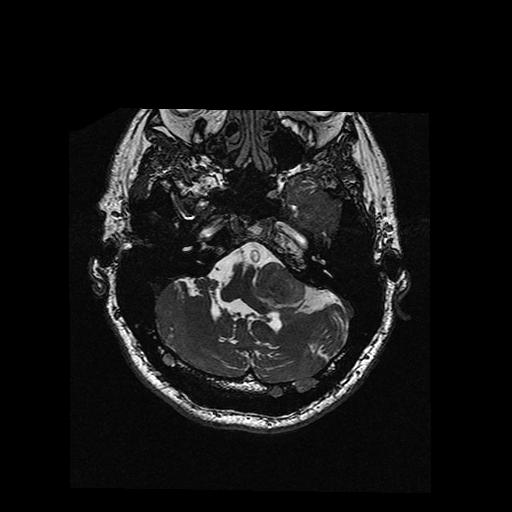
Axial 1.5 T MRI through the temporal bones and posterior fossa of a male patient; standard radiological display.
FIESTA, slice 48 of 144 (counted upward, 0.4 mm apart).
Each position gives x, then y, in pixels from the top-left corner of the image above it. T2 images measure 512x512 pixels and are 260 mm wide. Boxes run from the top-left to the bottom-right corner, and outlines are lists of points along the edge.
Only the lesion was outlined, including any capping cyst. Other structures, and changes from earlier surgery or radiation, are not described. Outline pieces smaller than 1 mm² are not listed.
There is a left-sided acoustic neuroma (vestibular schwannoma), outline (263, 265), (258, 272), (255, 287), (257, 296), (263, 302), (270, 306), (293, 304), (301, 301), (305, 294), (305, 285), (289, 275), (288, 270), (284, 270), (276, 261). On this slice it is 26 mm along its longest axis and 21 mm across. It is darker than the cerebrospinal fluid.
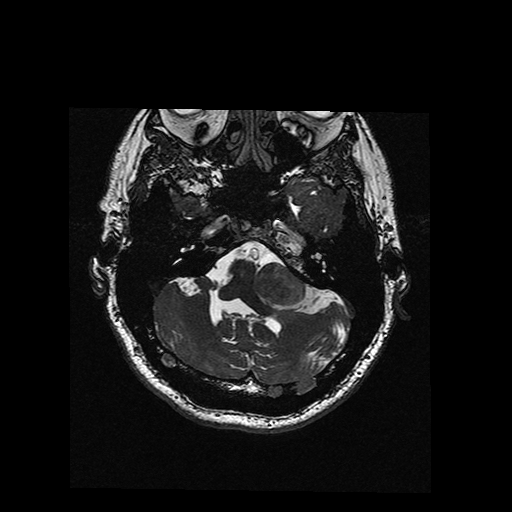
1.2 mm higher: slice 51/144.
The tumor on this image: outline (254, 277), (254, 291), (264, 303), (288, 307), (296, 305), (306, 298), (306, 285), (295, 276), (292, 276), (280, 264), (275, 262), (267, 263). On this slice it is 28 mm along its longest axis and 21 mm across. It is darker than the cerebrospinal fluid.
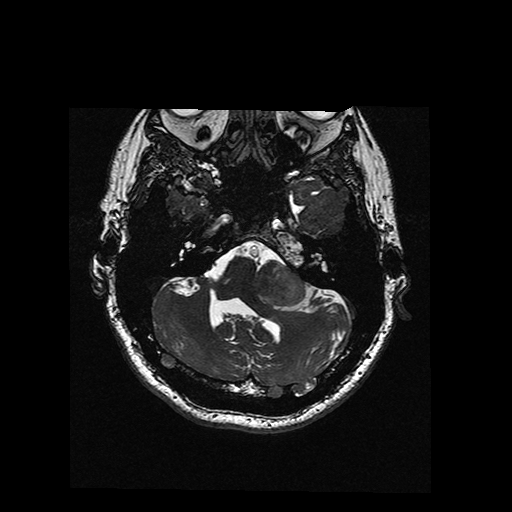
1.2 mm higher: slice 54/144.
The tumor on this image: outline (266, 261), (266, 264), (254, 276), (253, 286), (257, 296), (269, 305), (297, 305), (305, 297), (305, 285), (302, 280), (284, 264), (276, 260). On this slice it is 28 mm along its longest axis and 22 mm across.
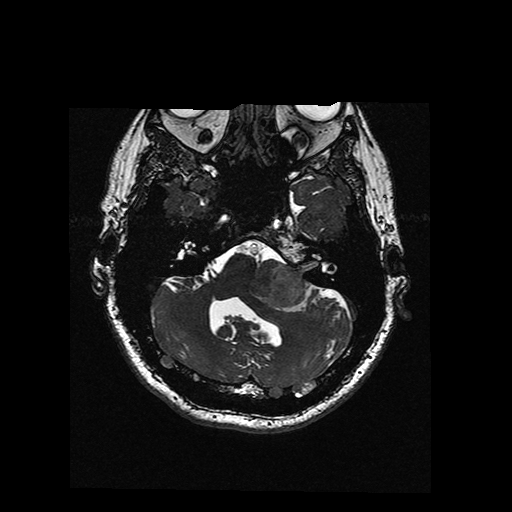
1.2 mm higher: slice 57/144.
The tumor on this image: outline (257, 266), (251, 282), (251, 293), (257, 299), (275, 307), (295, 306), (305, 299), (305, 278), (300, 267), (284, 265), (274, 258), (269, 258). On this slice it is 30 mm along its longest axis and 26 mm across.
These levels pass through the lower part of the tumor, which is 32 mm tall in all.